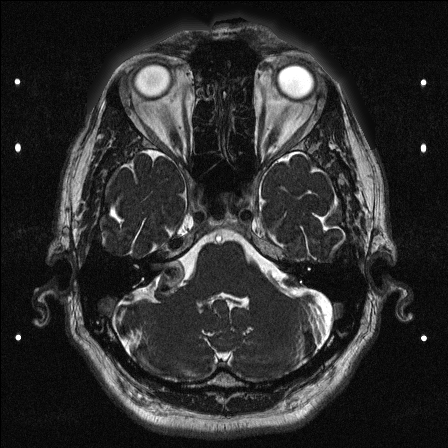
Stereotactic planning MRI (1.5 T), axial, 65-year-old male patient. Standard radiological display.
Slice 24 of 80, high-resolution T2-weighted (CISS) (1.5 mm spacing, numbered from below).
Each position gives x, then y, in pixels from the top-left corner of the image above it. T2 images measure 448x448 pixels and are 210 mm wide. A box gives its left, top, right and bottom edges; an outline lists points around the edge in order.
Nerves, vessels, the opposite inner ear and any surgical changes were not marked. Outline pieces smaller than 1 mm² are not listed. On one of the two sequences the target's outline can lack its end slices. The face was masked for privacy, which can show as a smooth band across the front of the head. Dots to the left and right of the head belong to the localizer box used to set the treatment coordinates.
On the patient's right side there is an acoustic neuroma (vestibular schwannoma): outline (180, 262), (184, 270), (183, 278), (171, 295), (164, 295), (158, 287), (162, 272), (159, 271), (160, 269), (158, 267), (159, 264), (161, 263), (175, 260). On this slice it is 17 mm along its longest axis and 13 mm across. Compared with the bright fluid it appears gray.
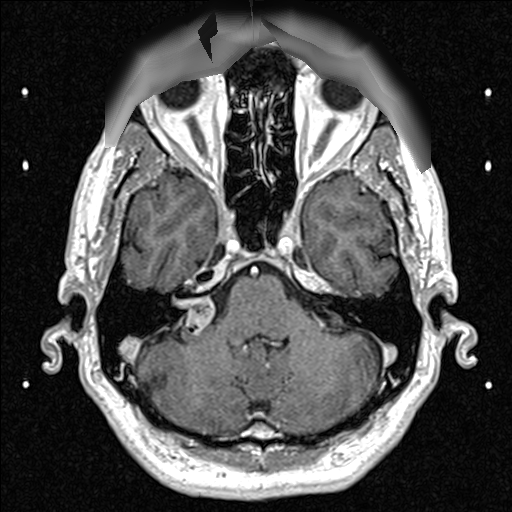
The matching contrast-enhanced T1-weighted 3D gradient-echo slice (34 of 120).
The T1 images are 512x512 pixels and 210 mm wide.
The tumor on this image: outline (177, 301), (209, 297), (215, 307), (214, 315), (199, 336), (195, 336), (187, 332), (186, 326), (189, 311), (180, 308), (176, 304). On this slice it is 17 mm along its longest axis and 16 mm across. It enhances unevenly, with darker areas inside.
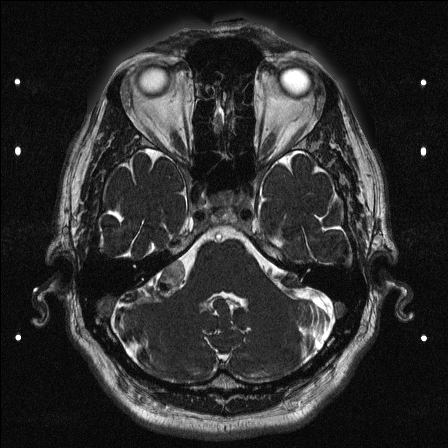
High-resolution T2-weighted (CISS), one slice higher (25/80).
The tumor on this image: outline (179, 261), (185, 269), (184, 277), (180, 286), (173, 294), (169, 297), (163, 297), (156, 291), (157, 282), (168, 265), (175, 260). On this slice it is 18 mm along its longest axis and 11 mm across. It is darker than the cerebrospinal fluid.
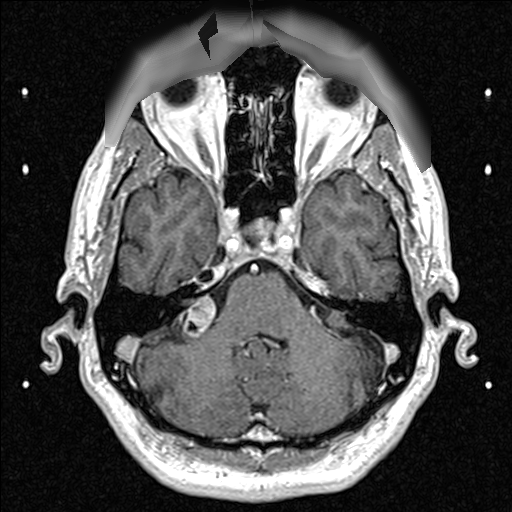
The matching contrast-enhanced T1-weighted 3D gradient-echo slice (35 of 120).
The tumor on this image: outline (205, 296), (209, 297), (214, 303), (216, 308), (215, 315), (203, 333), (198, 338), (192, 337), (184, 332), (183, 328), (191, 308), (199, 299). On this slice it is 18 mm along its longest axis and 10 mm across. It enhances unevenly, with darker areas inside.
These levels pass through the lower part of a right acoustic neuroma (vestibular schwannoma) that spans 18 mm from bottom to top.